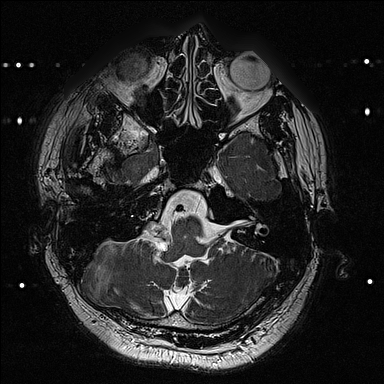
Stereotactic planning MRI (1.5 T), axial, 33-year-old male patient. Standard radiological display.
Slice 23 of 40, T2-weighted 3D turbo spin-echo (1.5 mm spacing, numbered from below).
Findings:
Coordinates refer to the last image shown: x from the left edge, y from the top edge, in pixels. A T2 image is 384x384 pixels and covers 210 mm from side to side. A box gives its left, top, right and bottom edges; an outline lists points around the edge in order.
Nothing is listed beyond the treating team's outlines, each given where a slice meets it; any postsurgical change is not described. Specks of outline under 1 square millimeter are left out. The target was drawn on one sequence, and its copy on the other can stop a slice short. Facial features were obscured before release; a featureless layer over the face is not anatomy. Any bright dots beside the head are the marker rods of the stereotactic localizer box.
There is a right-sided vestibular schwannoma, outline (172, 234), (170, 241), (165, 245), (158, 247), (152, 247), (145, 242), (142, 236), (142, 232), (149, 222), (154, 221), (163, 223), (168, 228). On this slice it is 16 mm along its longest axis and 14 mm across.
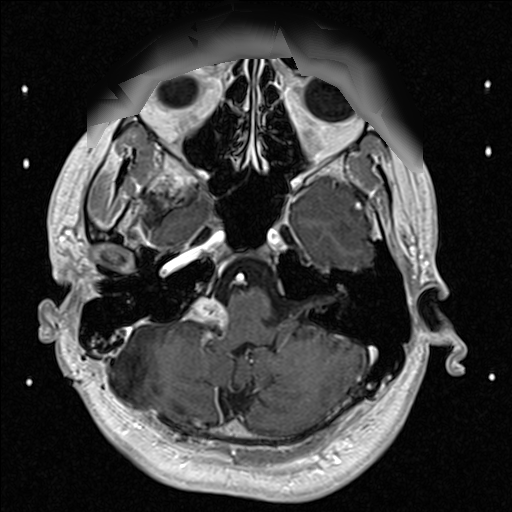
Nearly the same level, T1-weighted with contrast, slice 32/120.
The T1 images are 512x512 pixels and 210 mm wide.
The tumor on this image: outline (228, 315), (227, 323), (220, 329), (203, 331), (193, 325), (189, 317), (189, 312), (198, 299), (205, 298), (217, 300), (224, 307). On this slice it is 16 mm along its longest axis and 14 mm across. It enhances unevenly, with darker areas inside.
Impression:
This level passes through the lower part of a right vestibular schwannoma that spans 22 mm from bottom to top.